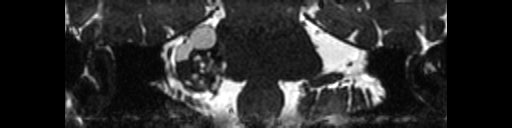
Coronal 1.5 T MRI through the temporal bones and posterior fossa of a man; standard radiological display. These are multiplanar reformats.
Thin-slice T2-weighted CISS, slice 52 of 75 (counted from the front, 0.4 mm apart).
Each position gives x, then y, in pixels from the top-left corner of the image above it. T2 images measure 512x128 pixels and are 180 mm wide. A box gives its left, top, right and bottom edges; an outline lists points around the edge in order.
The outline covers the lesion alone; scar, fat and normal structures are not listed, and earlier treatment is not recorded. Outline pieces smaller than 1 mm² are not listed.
Right vestibular schwannoma: outline (x=201, y=25), (x=191, y=32), (x=191, y=35), (x=170, y=58), (x=171, y=71), (x=175, y=80), (x=185, y=86), (x=217, y=90), (x=228, y=73), (x=228, y=63), (x=223, y=61), (x=225, y=51), (x=213, y=26). On this slice it is 24 mm along its longest axis and 20 mm across. Its signal is lower than that of CSF on this sequence.
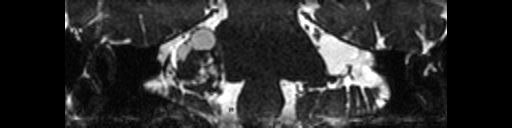
Slice 55 of 75.
Schwannoma, outline (x=196, y=29), (x=193, y=35), (x=180, y=46), (x=176, y=55), (x=171, y=58), (x=170, y=64), (x=173, y=66), (x=174, y=80), (x=177, y=83), (x=195, y=88), (x=217, y=88), (x=227, y=73), (x=224, y=63), (x=220, y=61), (x=223, y=51), (x=220, y=50), (x=215, y=34), (x=210, y=28). On this slice it is 22 mm along its longest axis and 20 mm across.
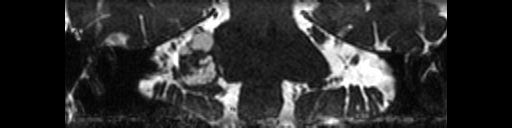
Slice 58 of 75.
Schwannoma, outline (x=197, y=32), (x=179, y=50), (x=179, y=54), (x=173, y=58), (x=174, y=80), (x=177, y=83), (x=189, y=86), (x=212, y=88), (x=218, y=85), (x=225, y=73), (x=222, y=64), (x=217, y=62), (x=217, y=57), (x=221, y=51), (x=215, y=49), (x=215, y=39), (x=212, y=34). On this slice it is 21 mm along its longest axis and 18 mm across.
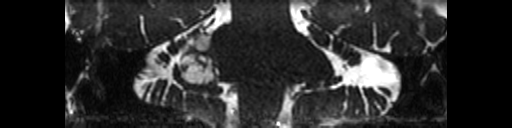
Slice 61 of 75.
Schwannoma, outline (x=211, y=39), (x=194, y=39), (x=194, y=45), (x=192, y=47), (x=187, y=47), (x=177, y=58), (x=173, y=70), (x=177, y=82), (x=190, y=85), (x=214, y=85), (x=220, y=79), (x=220, y=74), (x=223, y=73), (x=223, y=70), (x=219, y=68), (x=219, y=63), (x=215, y=63), (x=212, y=57), (x=214, y=51), (x=209, y=49). On this slice it is 19 mm along its longest axis and 16 mm across.
These levels pass through the back part of the tumor, which measures 24 mm from front to back in all.